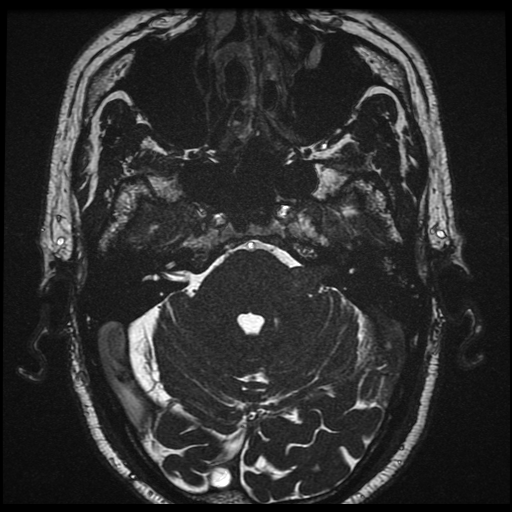
Axial MRI of the internal auditory canals at 1.5 T in a man, from routine clinical care. The patient's right is on the left of the image.
High-resolution T2-weighted (FIESTA) image, slice 40/64 from the bottom; slice spacing 0.5 mm.
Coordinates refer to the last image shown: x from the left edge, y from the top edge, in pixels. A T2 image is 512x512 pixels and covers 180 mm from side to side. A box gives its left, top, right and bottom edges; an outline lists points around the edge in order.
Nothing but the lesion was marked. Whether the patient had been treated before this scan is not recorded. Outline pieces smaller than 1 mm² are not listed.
Left acoustic neuroma (vestibular schwannoma): outline (x=290, y=270), (x=290, y=278), (x=294, y=286), (x=301, y=292), (x=308, y=294), (x=318, y=293), (x=320, y=285), (x=325, y=280), (x=341, y=275), (x=341, y=270), (x=331, y=264), (x=309, y=264), (x=296, y=266). It measures 18 x 11 mm on this slice (longest diameter and the width at right angles to it). It is darker than the cerebrospinal fluid.
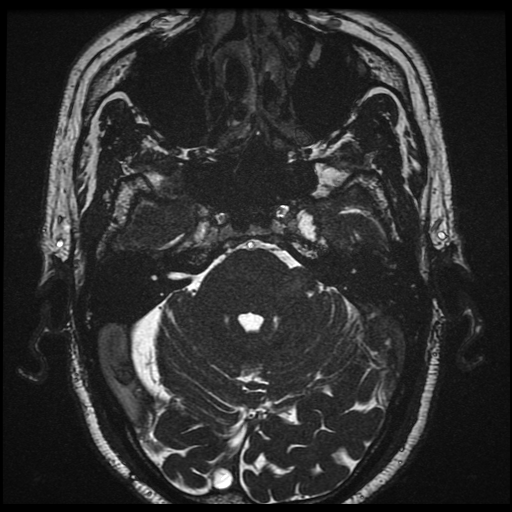
1 mm higher: slice 42/64.
Schwannoma, outline (x=293, y=269), (x=291, y=271), (x=291, y=278), (x=296, y=288), (x=304, y=292), (x=313, y=292), (x=317, y=285), (x=317, y=281), (x=314, y=278), (x=314, y=276), (x=305, y=269), (x=302, y=268). It measures 11 x 7.5 mm on this slice (longest diameter and the width at right angles to it). Its signal is lower than that of CSF on this sequence.
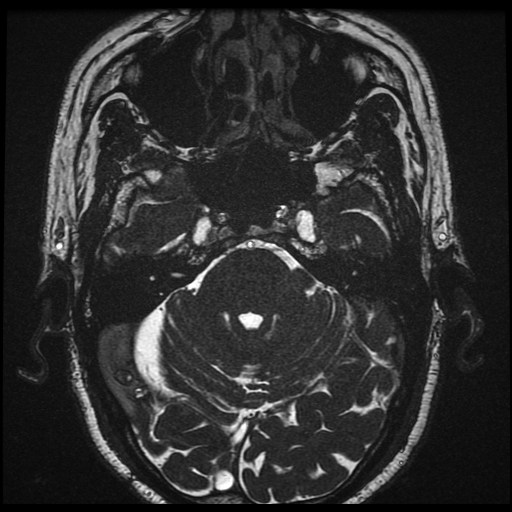
1 mm higher: slice 44/64.
Schwannoma, outline (x=293, y=271), (x=290, y=277), (x=291, y=284), (x=298, y=290), (x=307, y=290), (x=310, y=287), (x=314, y=286), (x=314, y=279), (x=307, y=272), (x=304, y=272), (x=300, y=269), (x=296, y=269). It measures 9.1 x 7 mm on this slice (longest diameter and the width at right angles to it).
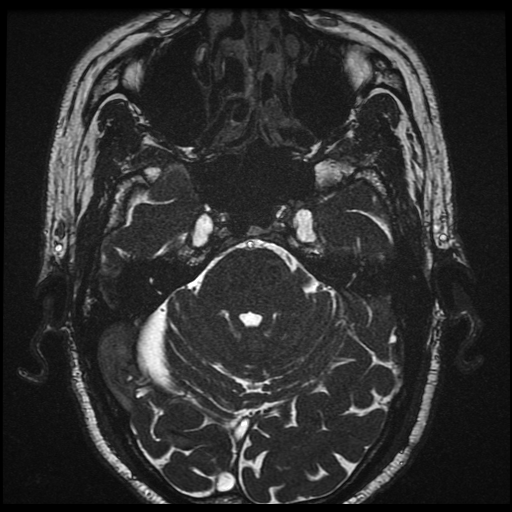
1 mm higher: slice 46/64.
Schwannoma, outline (x=298, y=268), (x=293, y=273), (x=293, y=277), (x=292, y=277), (x=293, y=282), (x=298, y=287), (x=303, y=287), (x=303, y=286), (x=308, y=285), (x=310, y=282), (x=309, y=276), (x=301, y=268). It measures 6.9 x 5.9 mm on this slice (longest diameter and the width at right angles to it). It is darker than the cerebrospinal fluid. This is the highest slice with a tumor outline.
These levels pass through the upper part of a left acoustic neuroma (vestibular schwannoma) that spans 10 mm from bottom to top.